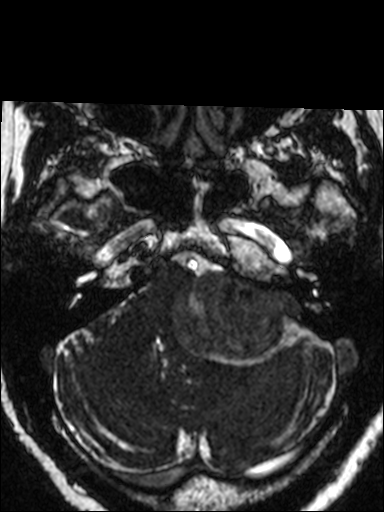
Routine MRI of the internal auditory meatuses and cerebellopontine angles, axial plane, 1.5 T, male patient. The patient's left is on the viewer's right.
High-resolution T2-weighted (CISS), slice 45 of 88 (counted upward, 0.7 mm apart).
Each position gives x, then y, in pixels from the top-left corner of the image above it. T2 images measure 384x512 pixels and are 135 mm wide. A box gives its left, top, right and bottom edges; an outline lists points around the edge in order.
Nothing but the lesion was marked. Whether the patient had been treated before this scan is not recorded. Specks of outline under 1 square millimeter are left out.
Left acoustic neuroma (vestibular schwannoma): outline [181,285], [171,307], [171,325], [177,338], [199,354], [216,353], [240,361], [257,359], [279,344], [284,336], [283,320], [300,313], [297,300], [288,293], [263,289], [230,273], [207,271]. On this slice it is 46 mm along its longest axis and 33 mm across. Compared with the bright fluid it appears gray.
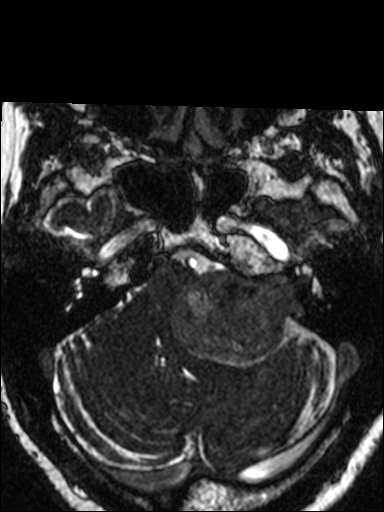
Slice 47 of 88, 1.4 mm higher.
Schwannoma, outline [170,319], [184,347], [221,361], [248,361], [273,347], [286,332], [287,317], [300,316], [303,308], [286,278], [251,282], [228,271], [209,271], [182,286], [173,299]. On this slice it is 47 mm along its longest axis and 33 mm across.
These levels pass through the lower part of the tumor, which is 43 mm tall in all.